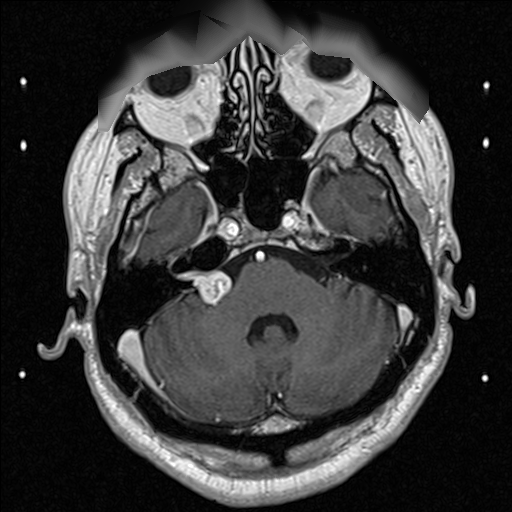
60-year-old man. Axial 1.5 T MRI through the skull base and posterior fossa, done to plan Gamma Knife treatment; right side of the patient on the left.
Contrast-enhanced T1-weighted 3D gradient-echo image, slice 36/120 from the bottom; slice spacing 1.5 mm.
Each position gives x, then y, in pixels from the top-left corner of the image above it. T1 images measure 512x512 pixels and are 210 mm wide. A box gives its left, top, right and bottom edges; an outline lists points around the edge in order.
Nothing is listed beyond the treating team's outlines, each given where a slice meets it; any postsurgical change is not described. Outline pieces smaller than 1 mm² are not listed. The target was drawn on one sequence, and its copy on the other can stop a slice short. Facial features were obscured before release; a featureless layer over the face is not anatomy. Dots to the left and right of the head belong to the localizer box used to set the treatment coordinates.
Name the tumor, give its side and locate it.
On the patient's right side there is a vestibular schwannoma: outline (178 275), (189 272), (221 271), (230 278), (231 288), (218 302), (208 304), (202 298), (197 287), (193 285), (193 280), (177 278). Longest in-plane diameter 22 mm, perpendicular width 14 mm. The lesion enhances.
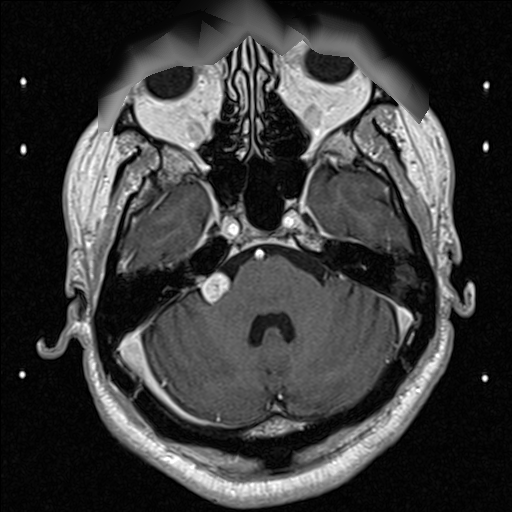
Slice 37 of 120, contrast-enhanced T1-weighted 3D gradient-echo.
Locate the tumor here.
Tumor: outline (206 301), (202 293), (201 287), (196 283), (196 279), (204 276), (206 279), (216 272), (222 273), (229 278), (230 282), (229 290), (224 294), (216 302), (212 303). Longest in-plane diameter 14 mm, perpendicular width 13 mm. It is bright after contrast.
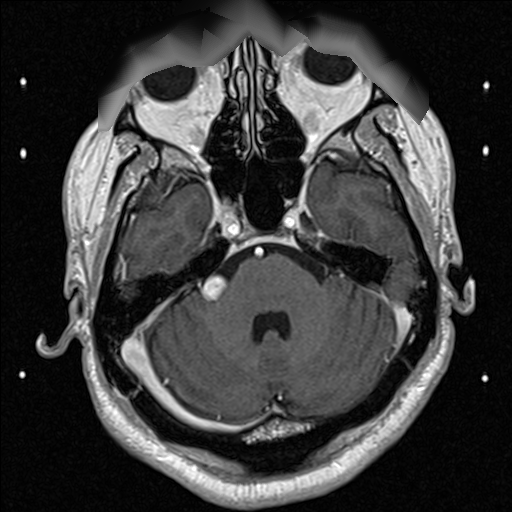
Slice 38 of 120, contrast-enhanced T1-weighted 3D gradient-echo.
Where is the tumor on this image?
Tumor: outline (210 301), (204 296), (202 291), (202 288), (207 280), (210 276), (220 276), (224 279), (226 282), (226 288), (217 300). Longest in-plane diameter 11 mm, perpendicular width 9.1 mm. It enhances strongly and fairly evenly.
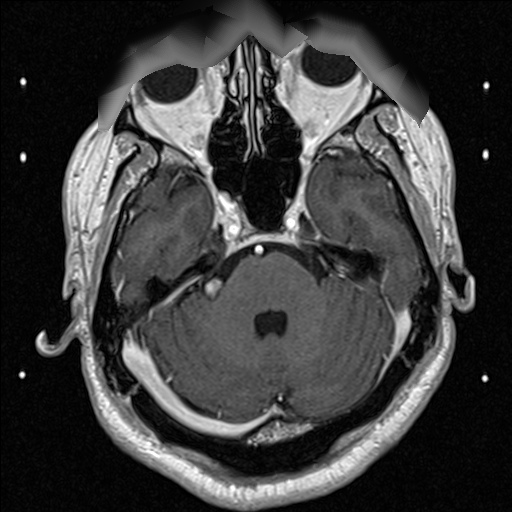
Slice 39 of 120, contrast-enhanced T1-weighted 3D gradient-echo.
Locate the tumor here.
Tumor: outline (208 294), (206 290), (207 284), (215 279), (221 282), (220 288), (216 292). Longest in-plane diameter 7.3 mm, perpendicular width 4.8 mm. This slice clips the upper edge of the tumor.
These levels pass through the upper part of a right vestibular schwannoma that spans 14 mm from bottom to top.